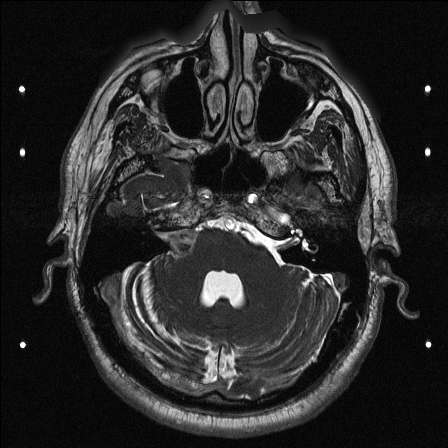
Stereotactic planning MRI (1.5 T), axial, 56-year-old man. Standard radiological display.
Slice 19 of 80, heavily T2-weighted 3D CISS (1.5 mm spacing, numbered from below).
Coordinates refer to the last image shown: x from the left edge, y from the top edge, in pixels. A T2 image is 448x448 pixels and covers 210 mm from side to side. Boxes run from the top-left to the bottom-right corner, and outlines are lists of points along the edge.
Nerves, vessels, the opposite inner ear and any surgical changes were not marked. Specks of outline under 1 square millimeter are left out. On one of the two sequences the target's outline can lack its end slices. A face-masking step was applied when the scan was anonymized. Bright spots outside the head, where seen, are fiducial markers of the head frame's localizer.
Acoustic neuroma (vestibular schwannoma) on the right, box (x1=164 y1=228 x2=197 y2=256). On this slice it is 16 mm along its longest axis and 13 mm across. It is darker than the cerebrospinal fluid.
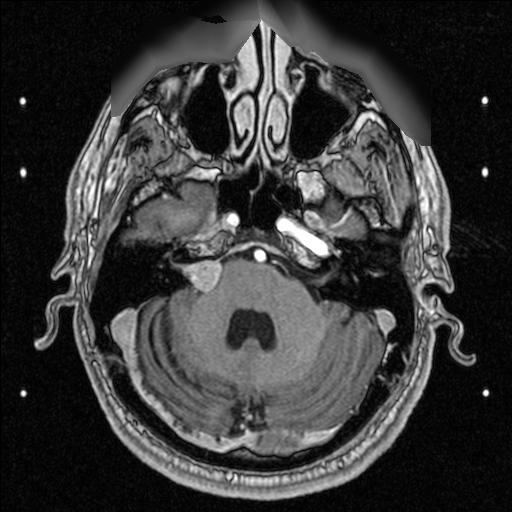
Contrast-enhanced T1-weighted MPRAGE image at about the same level (slice 33 of 120).
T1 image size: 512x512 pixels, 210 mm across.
Tumor: box (x1=182 y1=261 x2=222 y2=292). On this slice it is 17 mm along its longest axis and 13 mm across. Enhancement is strong and mostly uniform.
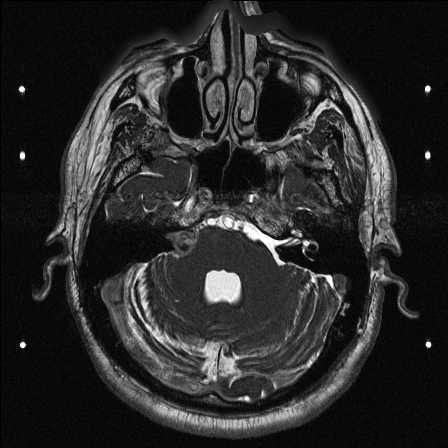
Slice 20 of 80, heavily T2-weighted 3D CISS.
Tumor: box (x1=171 y1=229 x2=198 y2=256). On this slice it is 14 mm along its longest axis and 13 mm across. Compared with the bright fluid it appears gray.
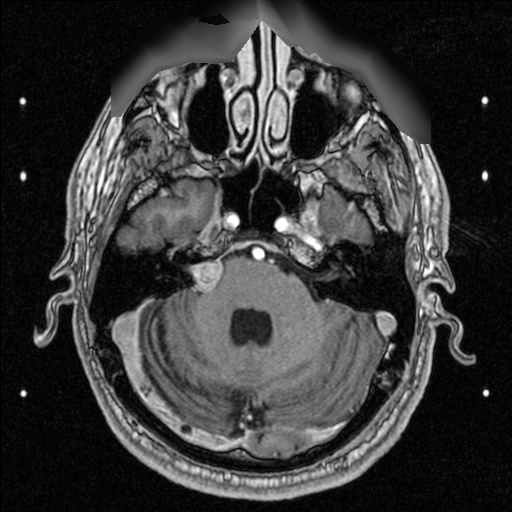
Contrast-enhanced T1-weighted MPRAGE image at about the same level (slice 34 of 120).
Tumor: box (x1=191 y1=261 x2=223 y2=293). On this slice it is 14 mm along its longest axis and 14 mm across. The lesion enhances fairly homogeneously.
The tumor is at its widest on T1 slice 33: 17 x 13 mm. Over all slices it is 14 mm tall, with a volume of 1.1 cm³.